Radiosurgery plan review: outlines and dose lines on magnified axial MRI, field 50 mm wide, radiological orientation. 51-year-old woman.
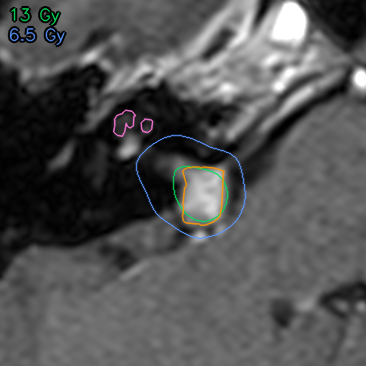
Post-gadolinium T1-weighted, lower part of the target.
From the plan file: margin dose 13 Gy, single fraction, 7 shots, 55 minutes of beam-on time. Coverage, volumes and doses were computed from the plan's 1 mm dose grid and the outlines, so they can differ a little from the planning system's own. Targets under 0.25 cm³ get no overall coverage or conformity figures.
A right vestibular schwannoma (acoustic neuroma) is outlined in orange. The prescription dose of 13 Gy is drawn in green and the 6.5 Gy isodose in blue. Pink: the right cochlea. The prescription line covers about 88% of the target on this slice. The cochlea lies outside the 6.5 Gy line on this slice.
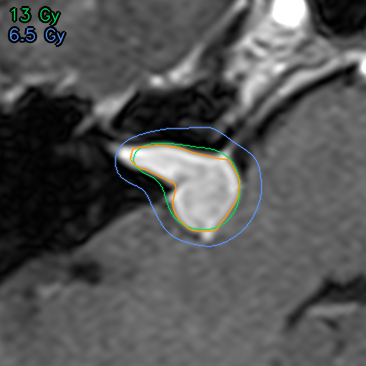
Level of the largest cross-section, post-gadolinium T1-weighted.
The prescription line encloses essentially the whole target on this slice.
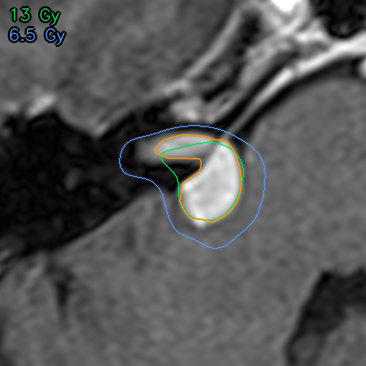
Post-gadolinium T1-weighted, upper part of the target.
The prescription line covers about 85% of the target on this slice.
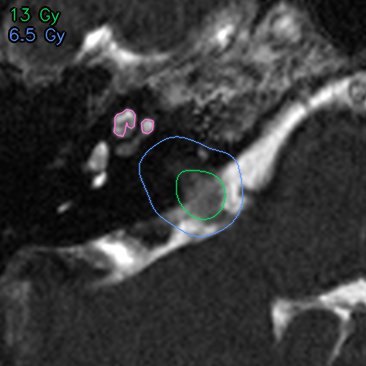
CISS, level of the cochlea.
The cochlea lies outside the 6.5 Gy line on this slice.
The 13 Gy line is the 43% isodose (maximum about 30 Gy). It encloses 0.75 cm³ and covers about 92% of the 0.68 cm³ target, with selectivity near 0.83, a Paddick index near 0.76 and a gradient index near 2.7.
Over all its slices, the cochlea receives a mean dose of about 2.7 Gy and a maximum of about 4.3 Gy.